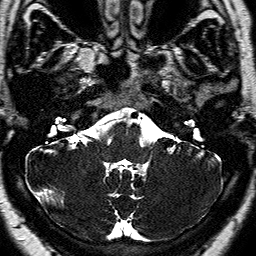
Axial 1.5 T MRI through the temporal bones and posterior fossa of a female patient; standard radiological display.
Heavily T2-weighted image, slice 17/40 from the bottom; slice spacing 0.7 mm.
FINDINGS:
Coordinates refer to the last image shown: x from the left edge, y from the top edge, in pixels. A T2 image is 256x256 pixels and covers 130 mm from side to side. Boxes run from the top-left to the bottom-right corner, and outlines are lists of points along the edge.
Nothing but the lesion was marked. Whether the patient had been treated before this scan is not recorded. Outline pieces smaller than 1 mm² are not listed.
Left acoustic neuroma (vestibular schwannoma): box {"x1": 180, "y1": 128, "x2": 194, "y2": 133}. Longest in-plane diameter 7.5 mm, perpendicular width 4 mm.
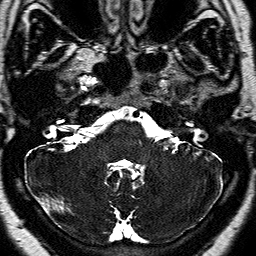
Slice 19 of 40.
Tumor: box {"x1": 172, "y1": 128, "x2": 189, "y2": 135}. Longest in-plane diameter 8.8 mm, perpendicular width 4.7 mm.
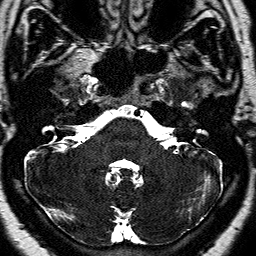
Slice 21 of 40.
Tumor: box {"x1": 173, "y1": 128, "x2": 186, "y2": 135}. Longest in-plane diameter 7.2 mm, perpendicular width 3.7 mm. This is the highest slice with a tumor outline.
Impression:
These levels pass through most of the tumor, which is 4.2 mm tall in all.